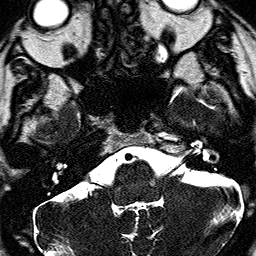
Routine clinical MRI of the inner ear region (axial, 1.5 T), man; right side of the patient on the left.
High-resolution T2-weighted (DRIVE) image, slice 11/25 from the bottom; slice spacing 0.7 mm.
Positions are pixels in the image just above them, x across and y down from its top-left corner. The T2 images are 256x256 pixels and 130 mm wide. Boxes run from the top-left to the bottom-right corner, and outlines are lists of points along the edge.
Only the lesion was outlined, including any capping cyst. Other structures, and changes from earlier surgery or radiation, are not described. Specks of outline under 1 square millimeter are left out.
On the patient's right side there is a vestibular schwannoma: box {"x1": 83, "y1": 174, "x2": 90, "y2": 182}. Longest in-plane diameter 4.7 mm, perpendicular width 3.3 mm. This is the lowest slice with a tumor outline.
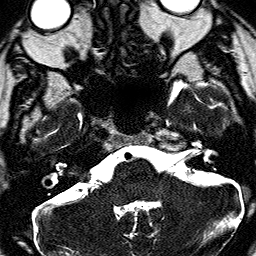
1.4 mm higher: slice 13/25.
The tumor on this image: box {"x1": 64, "y1": 166, "x2": 91, "y2": 183}. Longest in-plane diameter 14 mm, perpendicular width 7.8 mm. Compared with the bright fluid it appears gray.
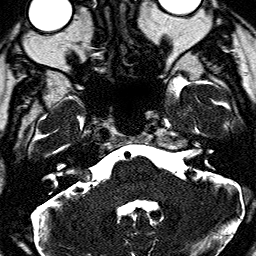
1.4 mm higher: slice 15/25.
The tumor on this image: box {"x1": 64, "y1": 168, "x2": 92, "y2": 183}. Longest in-plane diameter 15 mm, perpendicular width 7.7 mm.
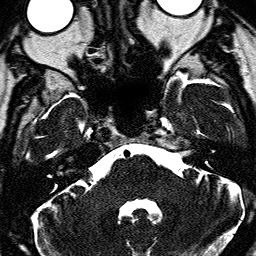
1.4 mm higher: slice 17/25.
The tumor on this image: box {"x1": 65, "y1": 169, "x2": 92, "y2": 181}. Longest in-plane diameter 14 mm, perpendicular width 6.2 mm.
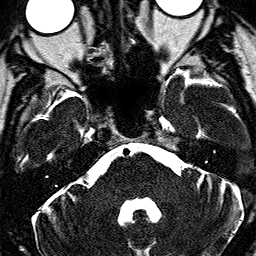
1.4 mm higher: slice 19/25.
The tumor on this image: box {"x1": 82, "y1": 173, "x2": 90, "y2": 181}. Longest in-plane diameter 4.5 mm, perpendicular width 3.8 mm.
These levels pass through most of the tumor, which is 7 mm tall in all.